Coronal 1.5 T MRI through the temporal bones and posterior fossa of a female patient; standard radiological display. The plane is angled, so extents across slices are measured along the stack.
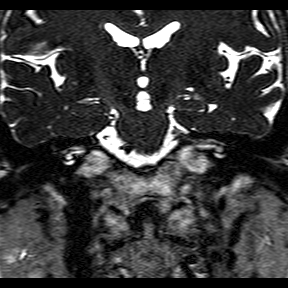
Slice 19 of 45, high-resolution T2-weighted (DRIVE) (0.7 mm spacing, numbered from anterior to posterior).
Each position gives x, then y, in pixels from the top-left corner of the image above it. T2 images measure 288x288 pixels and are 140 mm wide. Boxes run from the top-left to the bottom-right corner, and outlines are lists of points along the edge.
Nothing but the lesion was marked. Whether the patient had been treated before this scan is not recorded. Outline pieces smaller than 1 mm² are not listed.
There is a left-sided vestibular schwannoma (acoustic neuroma), outline [174,130], [174,132], [177,132], [177,137], [175,138], [176,141], [188,141], [188,144], [206,144], [204,141], [204,138], [189,138], [190,134], [183,134], [183,131]. On this slice it is 17 mm along its longest axis and 6.7 mm across.
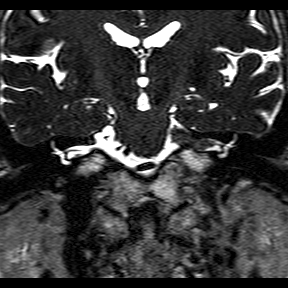
Slice 21 of 45, 1.4 mm further back.
Schwannoma, outline [169,131], [173,134], [172,137], [173,142], [176,142], [180,145], [192,144], [197,145], [197,147], [211,147], [212,145], [206,144], [205,138], [192,138], [192,134], [189,134], [187,130], [174,129]. On this slice it is 22 mm along its longest axis and 7.9 mm across. Compared with the bright fluid it appears gray.
These levels pass through the front part of a left vestibular schwannoma (acoustic neuroma) that spans 17 mm from front to back.